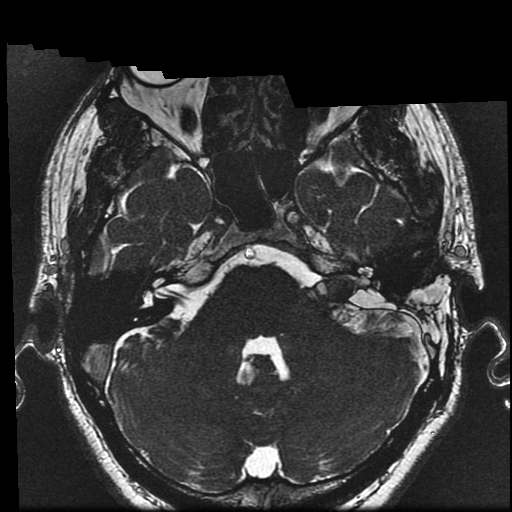
Routine MRI of the internal auditory meatuses and cerebellopontine angles, axial plane, 1.5 T, male patient. The patient's left is on the viewer's right.
FIESTA image, slice 29/64 from the bottom; slice spacing 0.5 mm.
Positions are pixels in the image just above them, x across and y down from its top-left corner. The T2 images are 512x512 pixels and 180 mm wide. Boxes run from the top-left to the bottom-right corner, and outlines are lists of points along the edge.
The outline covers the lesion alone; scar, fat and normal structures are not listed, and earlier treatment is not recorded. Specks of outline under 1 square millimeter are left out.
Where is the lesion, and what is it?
Left acoustic neuroma (vestibular schwannoma): outline (356, 282), (346, 277), (324, 278), (312, 288), (306, 288), (301, 295), (301, 311), (305, 315), (312, 317), (315, 321), (327, 319), (337, 305), (342, 304), (355, 293). Longest in-plane diameter 22 mm, perpendicular width 13 mm. It is darker than the cerebrospinal fluid.
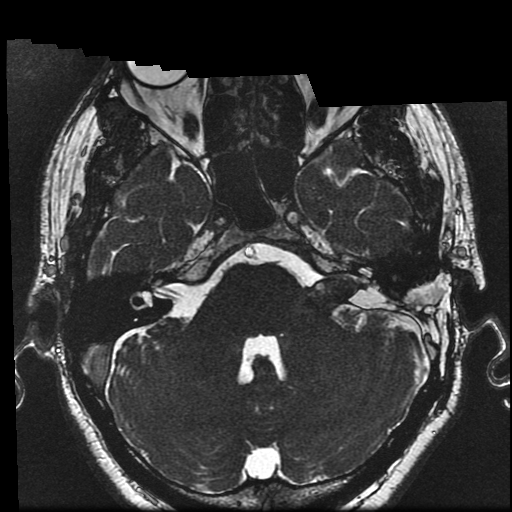
Slice 31 of 64, 1 mm higher.
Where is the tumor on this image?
Tumor: outline (357, 281), (348, 275), (336, 274), (328, 277), (326, 280), (315, 283), (312, 288), (303, 290), (300, 297), (300, 312), (307, 313), (309, 317), (317, 321), (327, 320), (334, 310), (345, 302), (349, 295), (357, 291). Longest in-plane diameter 23 mm, perpendicular width 14 mm.
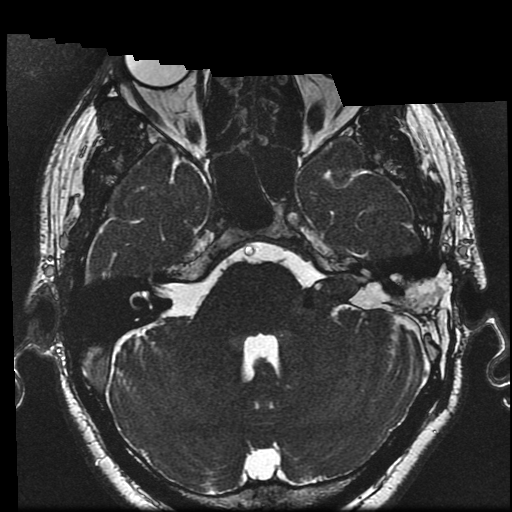
Slice 33 of 64, 1 mm higher.
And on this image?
Tumor: outline (357, 281), (353, 275), (344, 272), (333, 273), (317, 281), (308, 291), (301, 295), (298, 304), (299, 313), (316, 321), (327, 320), (328, 314), (336, 306), (346, 304), (354, 296), (358, 288). Longest in-plane diameter 23 mm, perpendicular width 14 mm. It is darker than the cerebrospinal fluid.
These levels pass through the lower part of a left acoustic neuroma (vestibular schwannoma) that spans 16 mm from bottom to top.